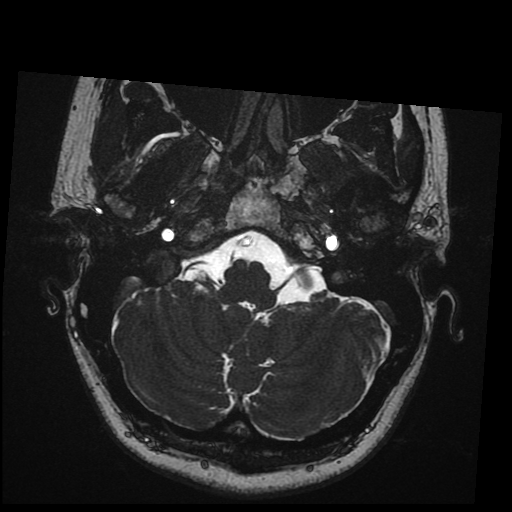
Routine MRI of the internal auditory meatuses and cerebellopontine angles, axial plane, 1.5 T, female patient. The patient's left is on the viewer's right.
FIESTA, slice 17 of 68 (counted upward, 0.5 mm apart).
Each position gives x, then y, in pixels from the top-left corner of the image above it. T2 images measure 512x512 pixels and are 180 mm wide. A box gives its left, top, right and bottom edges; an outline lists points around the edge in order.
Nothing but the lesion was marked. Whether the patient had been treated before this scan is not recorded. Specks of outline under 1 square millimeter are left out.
There is a left-sided acoustic neuroma (vestibular schwannoma), box {"left": 297, "top": 267, "right": 313, "bottom": 288}. Longest in-plane diameter 8.4 mm, perpendicular width 4.6 mm. This slice clips the lower edge of the tumor.
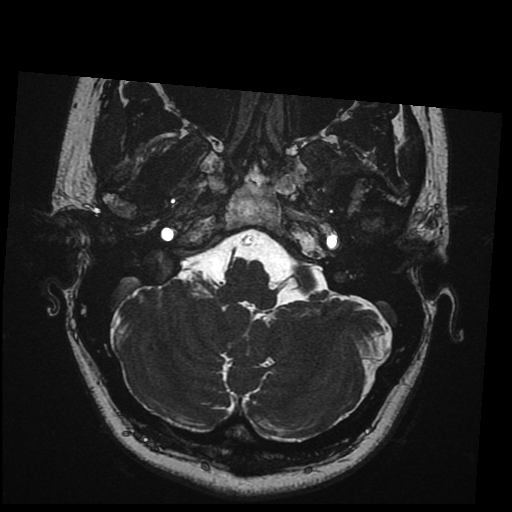
Slice 19 of 68.
The tumor on this image: box {"left": 295, "top": 265, "right": 316, "bottom": 293}. Longest in-plane diameter 11 mm, perpendicular width 8.3 mm. Compared with the bright fluid it appears gray.
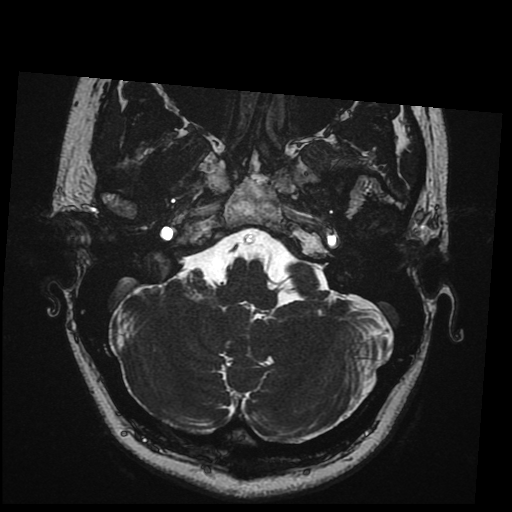
Slice 21 of 68.
The tumor on this image: box {"left": 287, "top": 261, "right": 319, "bottom": 298}. Longest in-plane diameter 15 mm, perpendicular width 10 mm.
These levels pass through the lower part of the tumor, which is 20 mm tall in all.